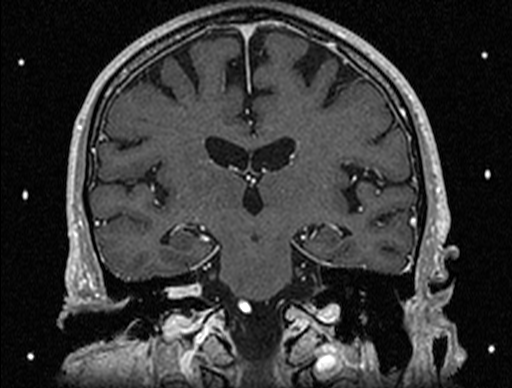
Stereotactic planning MRI (1.5 T), 81-year-old male patient, reformatted in the coronal plane from axial slices. Superior is up; the patient's left is on the viewer's right.
Coronal view, contrast-enhanced T1-weighted.
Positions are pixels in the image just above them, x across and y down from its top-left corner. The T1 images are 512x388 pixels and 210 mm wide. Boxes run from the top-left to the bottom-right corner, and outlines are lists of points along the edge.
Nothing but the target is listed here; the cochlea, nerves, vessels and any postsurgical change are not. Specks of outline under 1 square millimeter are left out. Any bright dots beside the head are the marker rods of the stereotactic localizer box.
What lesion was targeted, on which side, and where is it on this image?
There is a right-sided vestibular schwannoma, box {"x1": 165, "y1": 284, "x2": 202, "y2": 299}. Transverse 15 mm, craniocaudal 6.2 mm in this plane. The lesion enhances.
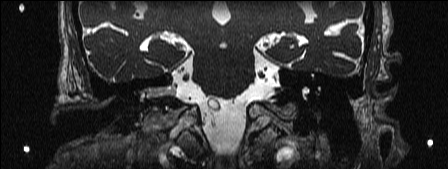
The same plane, thin-slice T2-weighted CISS.
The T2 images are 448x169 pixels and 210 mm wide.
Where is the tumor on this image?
The tumor on this image: box {"x1": 145, "y1": 85, "x2": 177, "y2": 99}. Transverse 15 mm, craniocaudal 6.6 mm in this plane. Compared with the bright fluid it appears gray.
Overall extent on T1: 15 mm transverse, 7.6 mm anteroposterior, 7 mm craniocaudal. Volume 0.27 cm³.